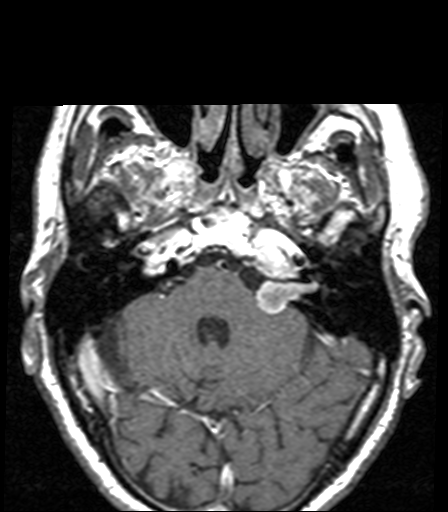
Routine clinical MRI of the inner ear region (axial, 1.5 T), man; right side of the patient on the left.
Contrast-enhanced T1-weighted, slice 6 of 18 (counted upward, 2.2 mm apart).
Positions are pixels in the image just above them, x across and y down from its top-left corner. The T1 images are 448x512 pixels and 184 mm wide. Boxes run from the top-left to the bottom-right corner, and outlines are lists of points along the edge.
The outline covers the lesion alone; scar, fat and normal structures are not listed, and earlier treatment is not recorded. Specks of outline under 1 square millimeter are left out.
On the patient's left side there is an acoustic neuroma (vestibular schwannoma): box {"x1": 257, "y1": 280, "x2": 319, "y2": 314}. On this slice it is 26 mm along its longest axis and 14 mm across. It is bright after contrast.
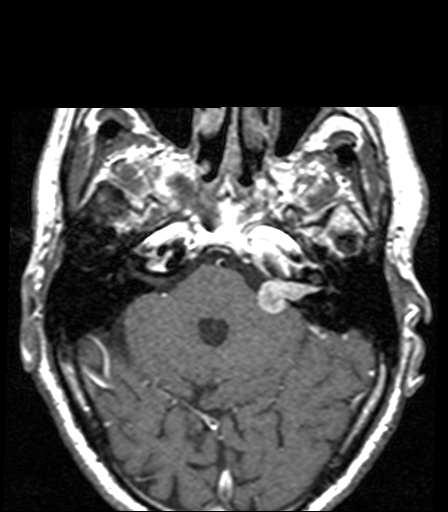
2.2 mm higher: slice 7/18.
Schwannoma, box {"x1": 259, "y1": 279, "x2": 319, "y2": 314}. On this slice it is 25 mm along its longest axis and 14 mm across. It enhances and is brighter than brain.
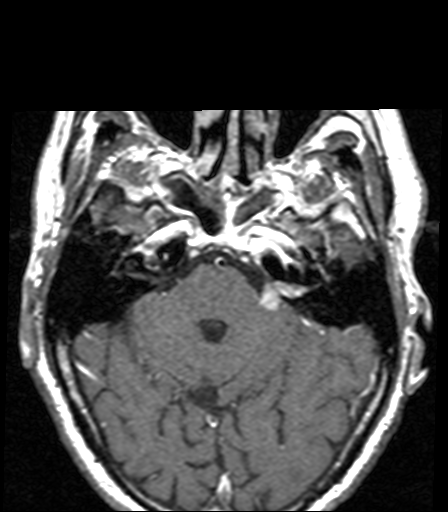
2.2 mm higher: slice 8/18.
Schwannoma, outline (260 303), (263 307), (269 310), (275 310), (280 305), (281 295), (284 295), (288 298), (294 298), (307 292), (307 289), (295 288), (292 285), (282 282), (273 282), (271 284), (265 285). On this slice it is 20 mm along its longest axis and 11 mm across. It is bright after contrast. This slice clips the upper edge of the tumor.
The tumor is at its widest on slice 6: 26 x 14 mm. Over all slices it is 11 mm tall, with a volume of 1.5 cm³.